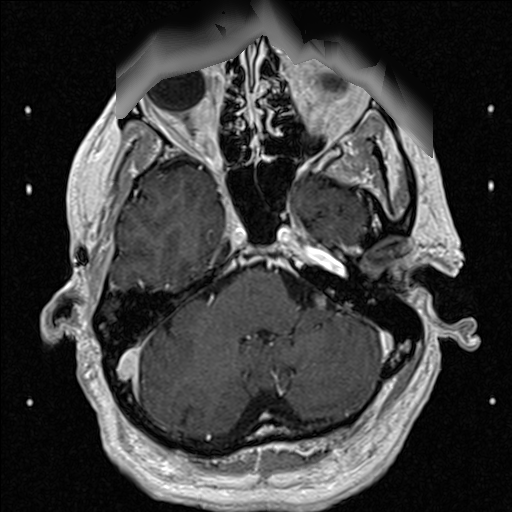
77-year-old man. Axial 1.5 T MRI through the skull base and posterior fossa, done to plan Gamma Knife treatment; right side of the patient on the left.
Slice 38 of 120, T1-weighted with contrast (1.5 mm spacing, numbered from below).
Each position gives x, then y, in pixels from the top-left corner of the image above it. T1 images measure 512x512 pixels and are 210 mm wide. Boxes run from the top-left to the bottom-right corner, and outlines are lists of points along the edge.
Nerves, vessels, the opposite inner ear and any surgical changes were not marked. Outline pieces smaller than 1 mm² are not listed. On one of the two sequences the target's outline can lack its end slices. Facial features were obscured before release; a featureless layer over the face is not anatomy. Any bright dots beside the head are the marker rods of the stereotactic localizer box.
Vestibular schwannoma on the left, box [318, 299, 324, 305]. On this slice it is 3.1 mm along its longest axis and 1.5 mm across. The lesion enhances. This is the lowest slice with a tumor outline.
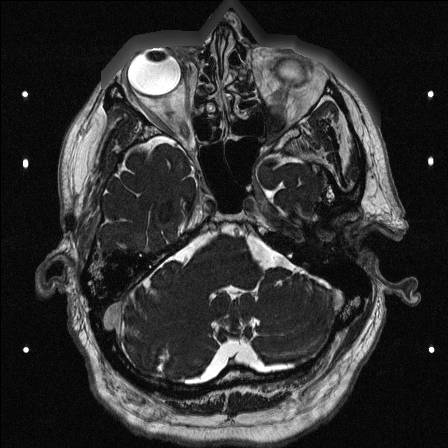
Nearly the same level, CISS, slice 36/80.
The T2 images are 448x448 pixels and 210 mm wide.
Schwannoma, box [279, 260, 284, 265]. On this slice it is 3.3 mm along its longest axis and 1.6 mm across.
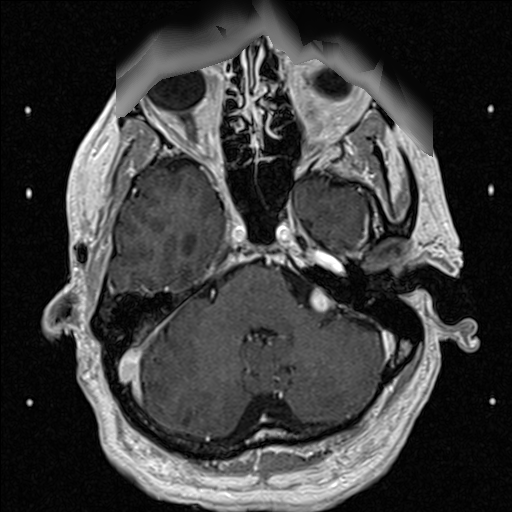
T1-weighted with contrast, one slice higher (39/120).
Schwannoma, outline (316, 288), (320, 289), (331, 302), (328, 309), (324, 312), (316, 310), (311, 302), (312, 297). On this slice it is 10 mm along its longest axis and 7.8 mm across. Enhancement is strong and mostly uniform.
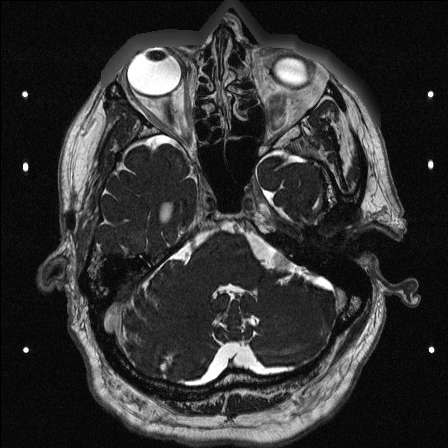
Nearly the same level, CISS, slice 37/80.
Schwannoma, outline (284, 271), (277, 269), (273, 263), (273, 258), (277, 250), (280, 252), (290, 263), (287, 269). On this slice it is 10 mm along its longest axis and 7.9 mm across. Compared with the bright fluid it appears gray.
These levels pass through the lower part of the tumor, which is 15 mm tall in all.